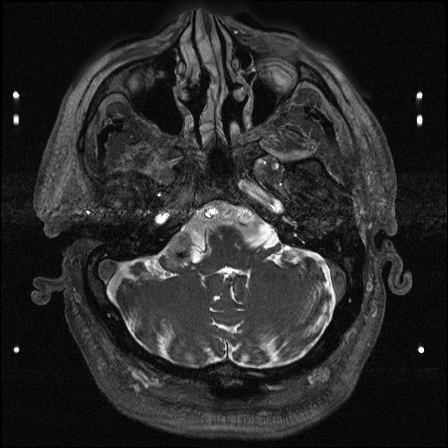
67-year-old man. Axial 1.5 T MRI through the skull base and posterior fossa, done to plan Gamma Knife treatment; right side of the patient on the left.
Thin-slice T2-weighted CISS image, slice 10/80 from the bottom; slice spacing 1.5 mm.
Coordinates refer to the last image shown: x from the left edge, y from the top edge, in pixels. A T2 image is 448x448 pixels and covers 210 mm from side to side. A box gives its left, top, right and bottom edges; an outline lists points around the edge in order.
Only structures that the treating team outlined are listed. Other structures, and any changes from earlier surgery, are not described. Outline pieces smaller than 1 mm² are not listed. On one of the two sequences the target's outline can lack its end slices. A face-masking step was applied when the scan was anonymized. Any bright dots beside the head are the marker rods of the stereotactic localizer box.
On the patient's right side there is a vestibular schwannoma: outline (x=185, y=232), (x=191, y=241), (x=191, y=256), (x=188, y=260), (x=184, y=262), (x=182, y=266), (x=175, y=266), (x=170, y=265), (x=167, y=261), (x=167, y=245), (x=174, y=236), (x=180, y=231). It measures 17 x 12 mm on this slice (longest diameter and the width at right angles to it). Compared with the bright fluid it appears gray.
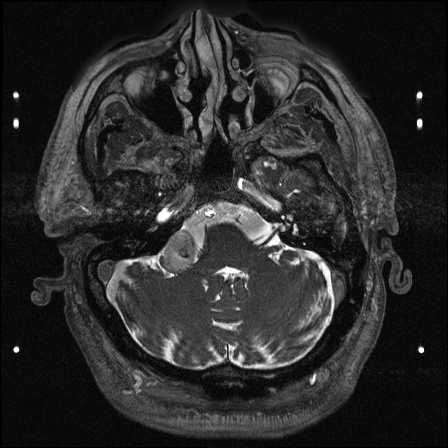
Next slice up, thin-slice T2-weighted CISS (11 of 80).
The tumor on this image: outline (x=188, y=232), (x=192, y=238), (x=196, y=249), (x=194, y=259), (x=186, y=268), (x=175, y=271), (x=171, y=270), (x=166, y=266), (x=165, y=263), (x=165, y=246), (x=171, y=237), (x=180, y=229). It measures 20 x 15 mm on this slice (longest diameter and the width at right angles to it).
These levels pass through the lower part of the tumor, which is 22 mm tall in all.